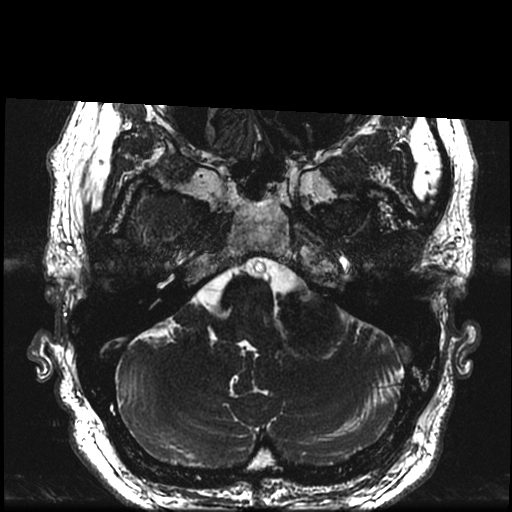
Axial MRI of the internal auditory canals at 3 T in a male patient, from routine clinical care. The patient's right is on the left of the image.
Slice 26 of 72, high-resolution T2-weighted (FIESTA) (0.5 mm spacing, numbered from below).
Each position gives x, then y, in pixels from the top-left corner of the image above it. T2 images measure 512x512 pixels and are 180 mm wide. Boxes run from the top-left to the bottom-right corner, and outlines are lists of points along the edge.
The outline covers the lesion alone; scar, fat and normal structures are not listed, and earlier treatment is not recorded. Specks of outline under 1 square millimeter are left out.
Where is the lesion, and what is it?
On the patient's left side there is a vestibular schwannoma: outline [277,291], [277,319], [281,322], [286,343], [296,353], [306,357], [320,357], [331,350], [343,332], [343,323], [334,303], [319,295], [304,300], [303,288], [291,292]. On this slice it is 28 mm along its longest axis and 22 mm across. It is darker than the cerebrospinal fluid.
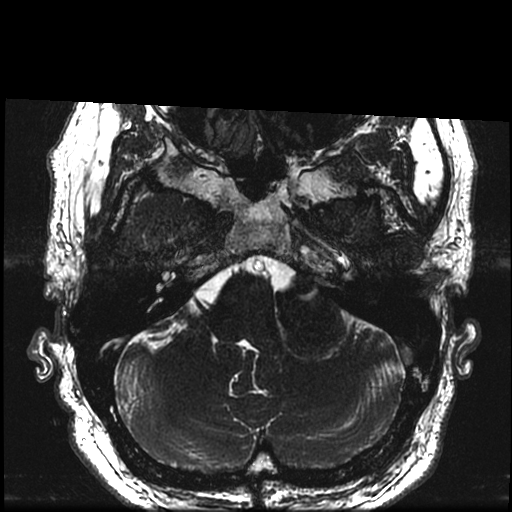
Slice 28 of 72.
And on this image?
The tumor on this image: outline [295,274], [285,290], [275,293], [278,321], [290,351], [305,358], [319,359], [344,338], [344,319], [337,303], [322,296], [305,299], [304,295], [314,287], [315,279], [307,274]. On this slice it is 31 mm along its longest axis and 22 mm across.
These levels pass through the lower part of the tumor, which is 28 mm tall in all.